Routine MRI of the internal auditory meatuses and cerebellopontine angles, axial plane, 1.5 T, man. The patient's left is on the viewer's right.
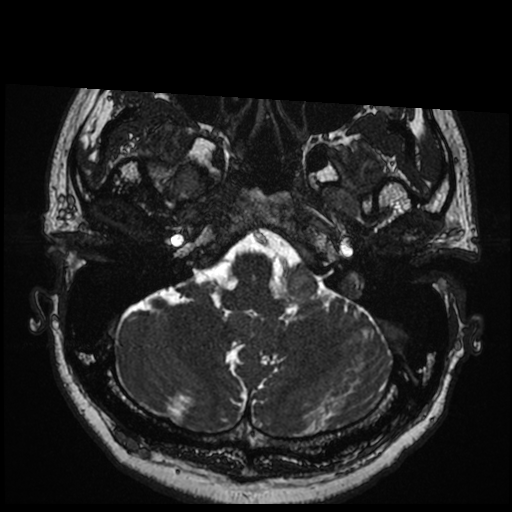
FIESTA, slice 43 of 116 (counted upward, 0.5 mm apart).
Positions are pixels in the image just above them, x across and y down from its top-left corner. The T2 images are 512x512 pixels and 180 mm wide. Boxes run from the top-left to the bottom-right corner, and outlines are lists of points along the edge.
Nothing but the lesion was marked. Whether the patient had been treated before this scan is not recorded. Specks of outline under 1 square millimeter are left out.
There is a left-sided vestibular schwannoma, outline [285,271], [287,287], [289,289], [289,294], [292,297], [309,298], [312,295], [317,294], [318,290], [317,280], [310,272], [305,270], [303,266], [297,266], [294,270]. On this slice it is 14 mm along its longest axis and 11 mm across. Compared with the bright fluid it appears gray.
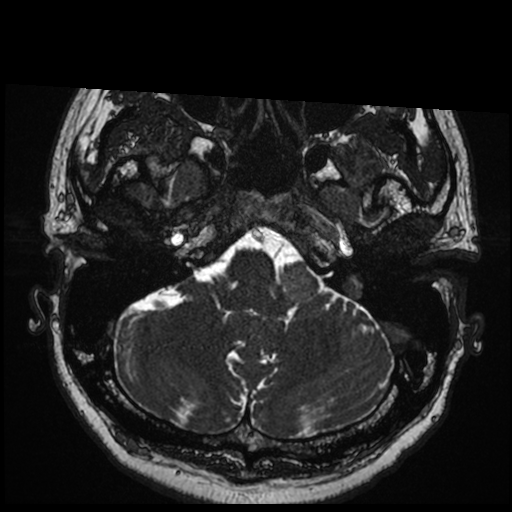
Slice 45 of 116.
Schwannoma, outline [284,266], [280,272], [280,283], [288,299], [293,303], [304,303], [314,298], [318,293], [319,282], [308,268], [302,263], [293,263]. On this slice it is 15 mm along its longest axis and 12 mm across.
These levels pass through the lower part of a left vestibular schwannoma that spans 18 mm from bottom to top.